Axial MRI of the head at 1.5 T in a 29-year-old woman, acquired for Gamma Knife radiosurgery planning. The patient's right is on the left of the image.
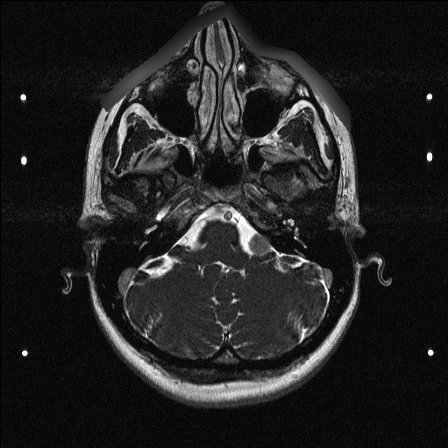
High-resolution T2-weighted (CISS), slice 29 of 80 (counted upward, 1.5 mm apart).
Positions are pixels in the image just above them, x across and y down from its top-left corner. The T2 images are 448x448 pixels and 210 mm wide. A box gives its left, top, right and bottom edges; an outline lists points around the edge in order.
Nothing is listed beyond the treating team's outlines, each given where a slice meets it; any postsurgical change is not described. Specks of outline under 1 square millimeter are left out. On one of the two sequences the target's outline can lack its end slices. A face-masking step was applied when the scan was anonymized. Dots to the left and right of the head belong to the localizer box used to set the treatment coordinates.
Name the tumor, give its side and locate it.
On the patient's left side there is a vestibular schwannoma (acoustic neuroma): outline (271 245), (270 248), (265 256), (261 257), (255 256), (251 250), (249 246), (252 238), (257 234), (262 236). On this slice it is 11 mm along its longest axis and 10 mm across. It is darker than the cerebrospinal fluid.
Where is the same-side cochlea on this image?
The left cochlea: 2 parts, box {"x1": 287, "y1": 219, "x2": 294, "y2": 226}; box {"x1": 283, "y1": 220, "x2": 286, "y2": 224}.
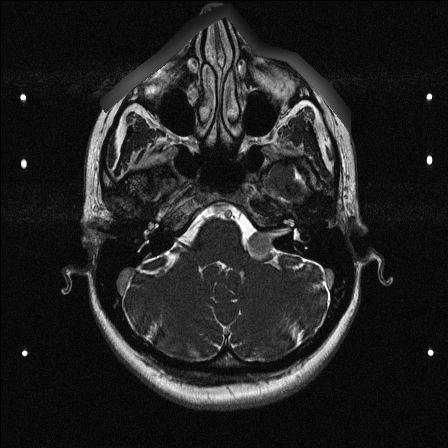
Slice 30 of 80, high-resolution T2-weighted (CISS).
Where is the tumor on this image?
Schwannoma, outline (275 237), (272 241), (271 251), (264 258), (261 259), (256 258), (253 256), (249 252), (248 248), (249 241), (251 237), (255 233), (259 233), (269 234). On this slice it is 14 mm along its longest axis and 12 mm across. Compared with the bright fluid it appears gray.
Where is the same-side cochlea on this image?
The left cochlea: box {"x1": 284, "y1": 220, "x2": 294, "y2": 227}.
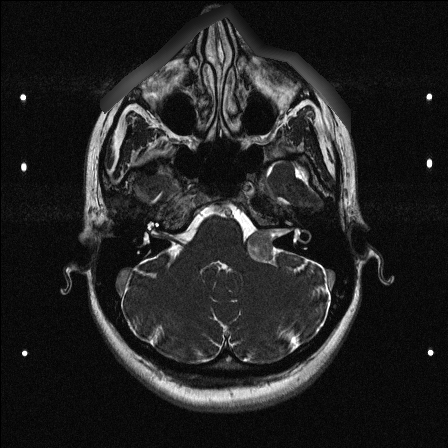
Slice 31 of 80, high-resolution T2-weighted (CISS).
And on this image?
Schwannoma, outline (274 231), (272 235), (279 236), (272 242), (273 250), (270 257), (260 261), (253 260), (248 253), (247 249), (248 242), (250 237), (259 230). On this slice it is 17 mm along its longest axis and 13 mm across.
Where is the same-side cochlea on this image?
The left cochlea: box {"x1": 286, "y1": 221, "x2": 292, "y2": 225}.
These levels pass through the lower part of a left vestibular schwannoma (acoustic neuroma) that spans 20 mm from bottom to top.
At their closest over all slices, the outlines of the tumor and the cochlea are 6.2 mm apart.